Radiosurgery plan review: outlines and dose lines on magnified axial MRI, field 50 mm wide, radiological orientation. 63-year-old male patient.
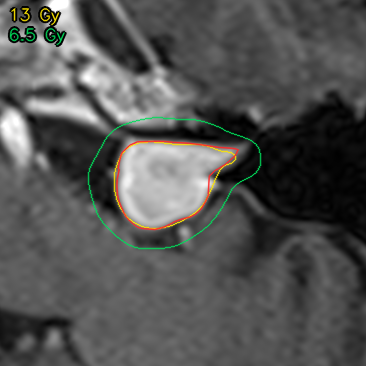
Post-gadolinium T1-weighted, largest cross-section of the target.
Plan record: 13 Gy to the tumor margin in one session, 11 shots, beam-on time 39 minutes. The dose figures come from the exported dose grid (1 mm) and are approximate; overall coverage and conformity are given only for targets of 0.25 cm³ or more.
Red: the target, a left vestibular schwannoma. Yellow: the 13 Gy prescription isodose line. Green: the 6.5 Gy line, half the prescription. The prescription line covers about 98% of the target on this slice.
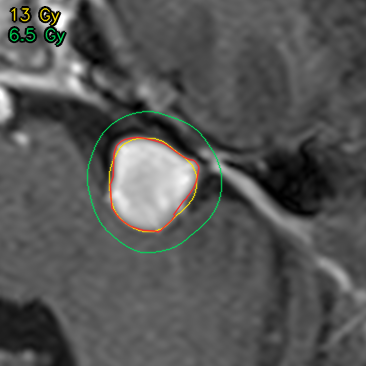
Post-gadolinium T1-weighted, upper part of the target.
The prescription line covers about 97% of the target on this slice.
Target 1.3 cm³; prescription isodose volume 1.3 cm³; coverage ~92%; selectivity ~0.93; Paddick conformity index ~0.86; gradient index ~2.7; maximum dose ~29 Gy (prescription at the 44% isodose).